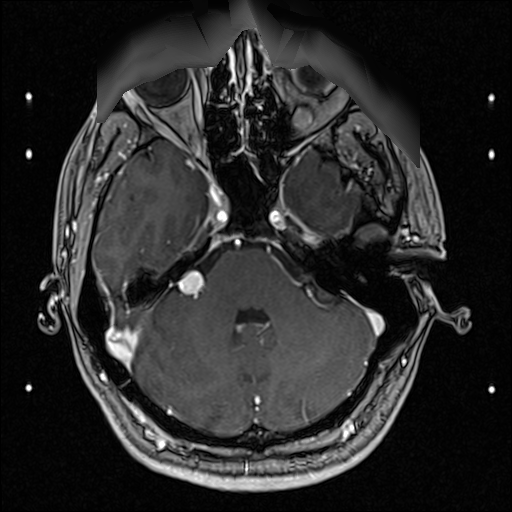
Stereotactic planning MRI (3 T), axial, 40-year-old man. Standard radiological display.
T1-weighted with contrast, slice 34 of 120 (counted upward, 1.5 mm apart).
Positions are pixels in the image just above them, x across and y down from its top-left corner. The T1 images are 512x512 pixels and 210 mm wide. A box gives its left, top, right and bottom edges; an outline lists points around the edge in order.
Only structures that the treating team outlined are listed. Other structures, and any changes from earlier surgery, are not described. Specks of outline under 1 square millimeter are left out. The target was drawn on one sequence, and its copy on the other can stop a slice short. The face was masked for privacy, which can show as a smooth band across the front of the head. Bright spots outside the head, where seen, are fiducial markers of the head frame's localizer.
There is a right-sided vestibular schwannoma (acoustic neuroma), box {"left": 178, "top": 271, "right": 204, "bottom": 294}. It measures 11 x 9.1 mm on this slice (longest diameter and the width at right angles to it). The lesion enhances fairly homogeneously.
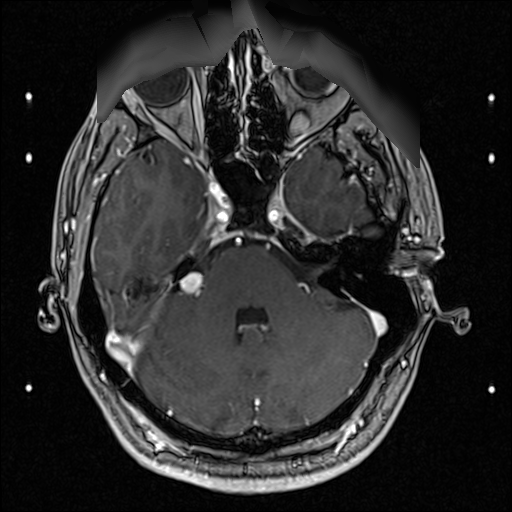
T1-weighted with contrast, one slice higher (35/120).
The tumor on this image: box {"left": 180, "top": 272, "right": 203, "bottom": 293}. It measures 10 x 7.7 mm on this slice (longest diameter and the width at right angles to it). The lesion enhances fairly homogeneously.
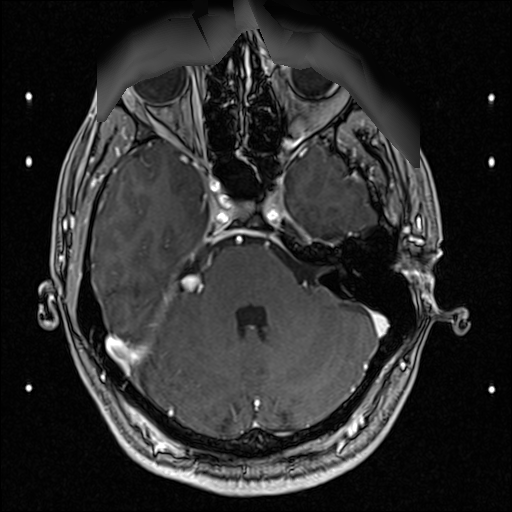
T1-weighted with contrast, one slice higher (36/120).
The tumor on this image: box {"left": 181, "top": 275, "right": 199, "bottom": 291}. It measures 7.6 x 6.6 mm on this slice (longest diameter and the width at right angles to it).
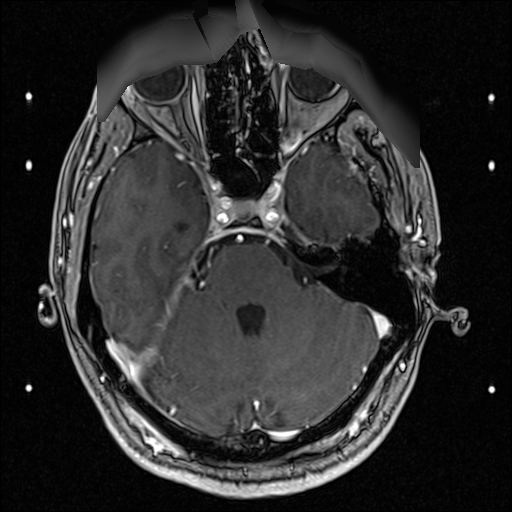
T1-weighted with contrast, one slice higher (37/120).
The tumor on this image: box {"left": 188, "top": 280, "right": 194, "bottom": 285}. It measures 2.7 x 1.9 mm on this slice (longest diameter and the width at right angles to it). It is bright after contrast. This slice clips the upper edge of the tumor.
These levels pass through the upper part of the tumor, which is 14 mm tall in all.